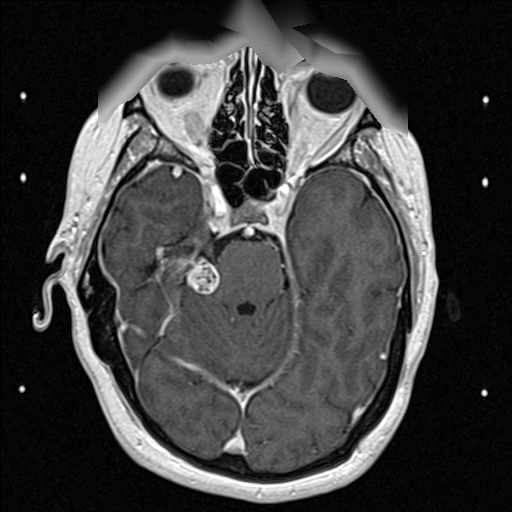
Axial MRI of the head at 1.5 T in a 62-year-old woman, acquired for Gamma Knife radiosurgery planning. The patient's right is on the left of the image.
Slice 48 of 120, post-gadolinium T1-weighted (1.5 mm spacing, numbered from below).
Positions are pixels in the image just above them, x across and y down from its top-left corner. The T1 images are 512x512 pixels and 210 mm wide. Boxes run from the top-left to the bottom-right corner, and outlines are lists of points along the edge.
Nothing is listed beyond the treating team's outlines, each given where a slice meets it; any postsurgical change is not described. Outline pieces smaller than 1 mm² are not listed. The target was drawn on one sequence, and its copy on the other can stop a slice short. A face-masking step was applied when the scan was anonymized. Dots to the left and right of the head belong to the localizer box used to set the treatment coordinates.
On the patient's right side there is a vestibular schwannoma: box [186, 258, 220, 295]. Longest in-plane diameter 15 mm, perpendicular width 14 mm. The enhancement is patchy, and part of the lesion stays darker.
This level passes through the upper part of a right vestibular schwannoma that spans 22 mm from bottom to top.